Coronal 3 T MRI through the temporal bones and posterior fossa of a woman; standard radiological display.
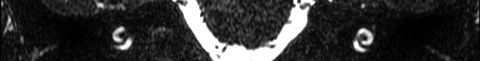
Slice 25 of 75, thin-slice T2-weighted (0.3 mm spacing, numbered from anterior to posterior).
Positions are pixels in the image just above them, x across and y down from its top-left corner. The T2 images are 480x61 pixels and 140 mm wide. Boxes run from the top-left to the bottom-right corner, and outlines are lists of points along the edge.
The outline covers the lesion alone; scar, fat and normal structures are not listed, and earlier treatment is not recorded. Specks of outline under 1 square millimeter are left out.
On the patient's right side there is a vestibular schwannoma: box (x1=120 y1=34 x2=128 y2=38). On this slice it is 2.6 mm along its longest axis and 1.8 mm across.
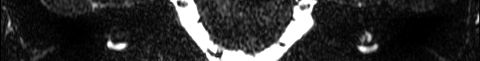
Slice 29 of 75, 1.2 mm further back.
Tumor: box (x1=119 y1=30 x2=141 y2=38). On this slice it is 6.6 mm along its longest axis and 2.7 mm across.
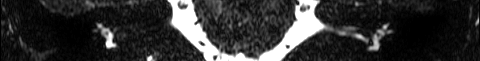
Slice 33 of 75, 1.2 mm further back.
Tumor: box (x1=118 y1=24 x2=146 y2=38). On this slice it is 8.4 mm along its longest axis and 3.9 mm across.
These levels pass through the front part of a right vestibular schwannoma that spans 7.6 mm from front to back.